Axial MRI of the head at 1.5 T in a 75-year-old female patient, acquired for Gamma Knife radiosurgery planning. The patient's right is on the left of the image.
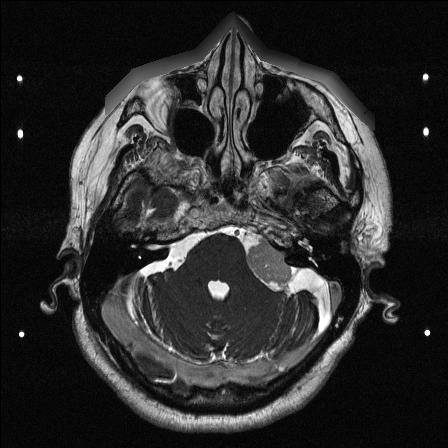
High-resolution T2-weighted (CISS), slice 31 of 80 (counted upward, 1.5 mm apart).
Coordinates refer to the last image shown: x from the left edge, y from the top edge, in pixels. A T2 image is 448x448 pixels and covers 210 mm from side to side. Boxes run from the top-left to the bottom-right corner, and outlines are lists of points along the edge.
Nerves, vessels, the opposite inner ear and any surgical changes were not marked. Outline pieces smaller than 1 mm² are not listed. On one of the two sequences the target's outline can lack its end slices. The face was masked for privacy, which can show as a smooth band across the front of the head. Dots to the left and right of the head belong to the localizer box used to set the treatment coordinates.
There is a left-sided vestibular schwannoma, outline (298 273), (292 282), (286 285), (276 286), (263 283), (257 278), (249 267), (245 244), (256 242), (258 236), (262 236), (274 249), (283 255), (286 264), (296 268). On this slice it is 28 mm along its longest axis and 19 mm across. Its signal is lower than that of CSF on this sequence.
The left cochlea: box {"x1": 298, "y1": 239, "x2": 307, "y2": 246}.
This level passes through the middle part of the tumor, which is 24 mm tall in all.
At their closest over all slices, the outlines of the tumor and the cochlea are 5.6 mm apart.